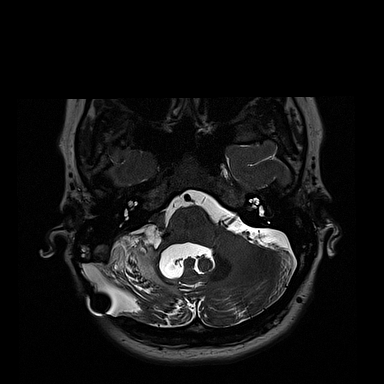
Axial 3 T MRI through the temporal bones and posterior fossa of a female patient; standard radiological display.
Slice 25 of 60, high-resolution T2-weighted (SPACE) (0.5 mm spacing, numbered from below).
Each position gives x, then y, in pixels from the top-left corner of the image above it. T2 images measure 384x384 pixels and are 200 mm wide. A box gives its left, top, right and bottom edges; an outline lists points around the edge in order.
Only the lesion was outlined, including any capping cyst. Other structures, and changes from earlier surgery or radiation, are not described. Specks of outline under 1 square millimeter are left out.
On the patient's right side there is a vestibular schwannoma: outline [164,212], [155,213], [154,215], [150,216], [150,218], [148,219], [148,223], [156,225], [157,229], [160,232], [163,231], [166,227], [166,216], [165,216]. It measures 10 x 9.9 mm on this slice (longest diameter and the width at right angles to it). It is darker than the cerebrospinal fluid.
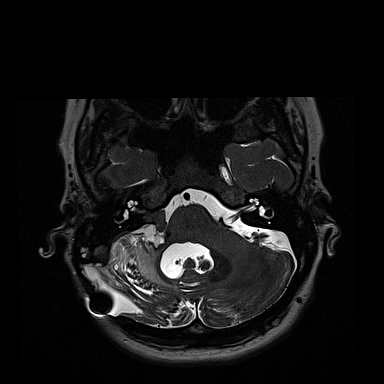
Slice 27 of 60, 1 mm higher.
Schwannoma, outline [143,216], [143,221], [149,224], [154,224], [158,232], [163,232], [165,230], [166,216], [164,211], [159,210]. It measures 14 x 11 mm on this slice (longest diameter and the width at right angles to it).
These levels pass through the middle part of the tumor, which is 20 mm tall in all.